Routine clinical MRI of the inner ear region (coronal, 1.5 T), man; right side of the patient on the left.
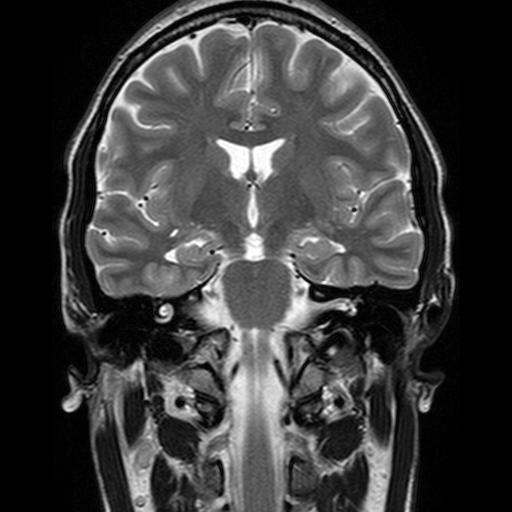
Slice 17 of 40, T2-weighted (3 mm spacing, numbered from anterior to posterior).
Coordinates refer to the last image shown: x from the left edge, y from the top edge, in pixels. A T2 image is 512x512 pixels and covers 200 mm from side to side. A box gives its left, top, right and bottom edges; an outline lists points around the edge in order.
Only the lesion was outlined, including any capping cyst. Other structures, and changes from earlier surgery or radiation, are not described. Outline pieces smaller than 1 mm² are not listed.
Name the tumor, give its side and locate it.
Right vestibular schwannoma (acoustic neuroma): outline (187, 308), (188, 317), (192, 320), (197, 321), (207, 331), (213, 330), (216, 326), (219, 326), (221, 323), (220, 310), (216, 309), (207, 301), (203, 301), (202, 303), (195, 304), (190, 308). It measures 14 x 11 mm on this slice (longest diameter and the width at right angles to it). This is the most anterior slice with a tumor outline.
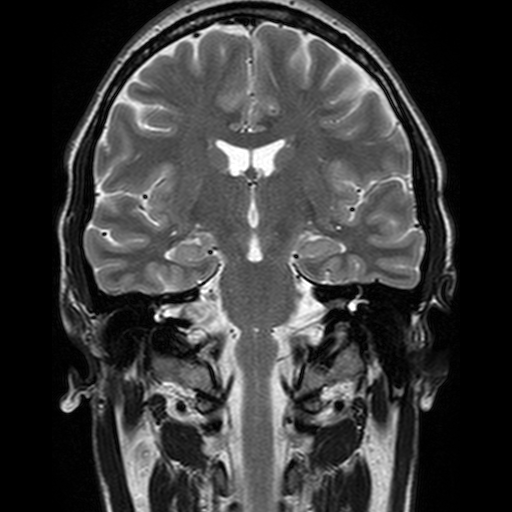
3 mm further back: slice 18/40.
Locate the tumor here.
The tumor on this image: outline (181, 308), (181, 315), (180, 315), (181, 318), (186, 318), (191, 325), (199, 325), (201, 327), (210, 325), (211, 322), (215, 319), (215, 314), (217, 312), (216, 305), (208, 302), (193, 302). It measures 15 x 11 mm on this slice (longest diameter and the width at right angles to it).
These levels pass through the front part of the tumor, which measures 21 mm from front to back in all.